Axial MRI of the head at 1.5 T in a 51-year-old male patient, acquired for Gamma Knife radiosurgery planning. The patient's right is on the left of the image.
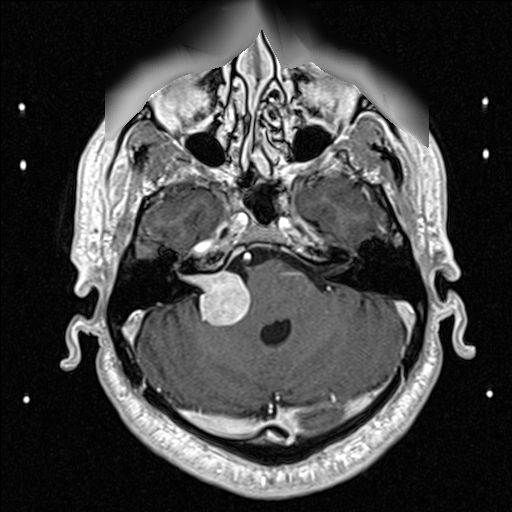
Contrast-enhanced T1-weighted 3D gradient-echo image, slice 37/120 from the bottom; slice spacing 1.5 mm.
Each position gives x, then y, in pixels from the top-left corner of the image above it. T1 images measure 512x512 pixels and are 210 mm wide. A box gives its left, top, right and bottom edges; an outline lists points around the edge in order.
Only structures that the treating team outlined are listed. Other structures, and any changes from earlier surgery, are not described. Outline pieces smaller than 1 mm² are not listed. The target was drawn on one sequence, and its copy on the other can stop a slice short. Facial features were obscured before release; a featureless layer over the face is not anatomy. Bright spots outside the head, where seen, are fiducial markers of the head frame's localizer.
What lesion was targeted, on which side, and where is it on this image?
There is a right-sided vestibular schwannoma (acoustic neuroma), box {"x1": 184, "y1": 272, "x2": 250, "y2": 325}. On this slice it is 30 mm along its longest axis and 23 mm across. The lesion enhances fairly homogeneously.
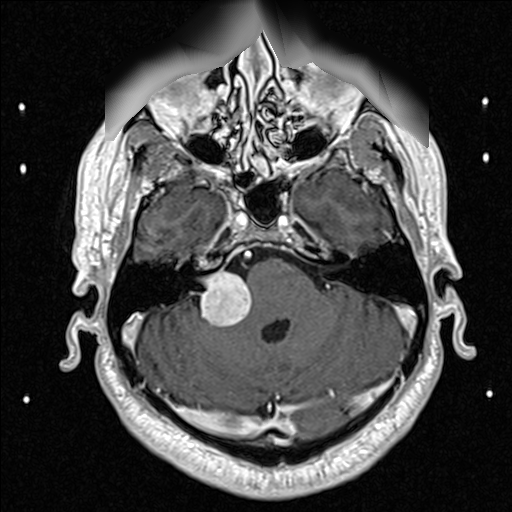
Next slice up, contrast-enhanced T1-weighted 3D gradient-echo (38 of 120).
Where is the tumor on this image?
Schwannoma, box {"x1": 201, "y1": 272, "x2": 251, "y2": 326}. On this slice it is 22 mm along its longest axis and 22 mm across.
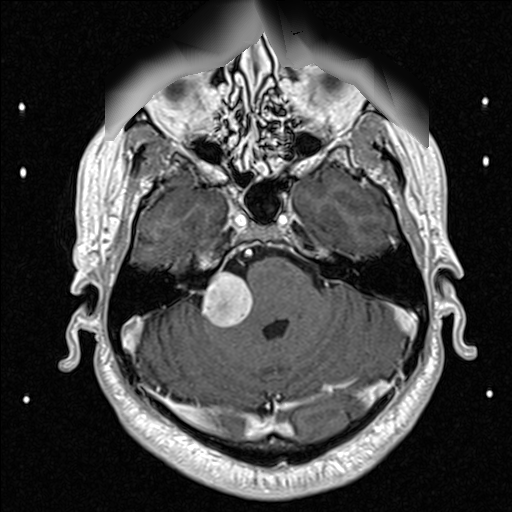
Next slice up, contrast-enhanced T1-weighted 3D gradient-echo (39 of 120).
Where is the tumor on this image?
Schwannoma, box {"x1": 204, "y1": 272, "x2": 253, "y2": 327}. On this slice it is 22 mm along its longest axis and 20 mm across. The lesion enhances fairly homogeneously.
These levels pass through the middle part of a right vestibular schwannoma (acoustic neuroma) that spans 24 mm from bottom to top.